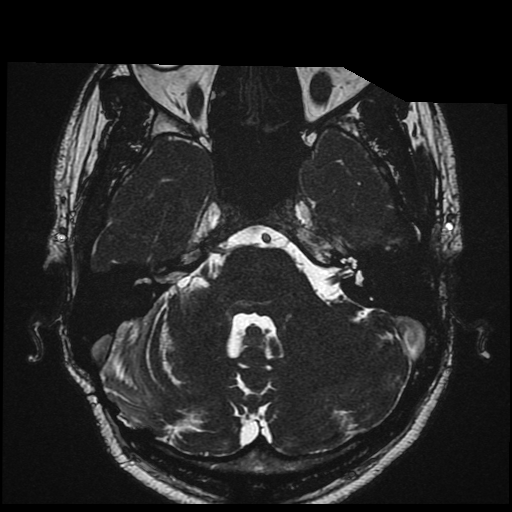
Routine MRI of the internal auditory meatuses and cerebellopontine angles, axial plane, 1.5 T, male patient. The patient's left is on the viewer's right. The plane is angled, so extents across slices are measured along the stack.
FIESTA, slice 44 of 76 (counted upward, 0.5 mm apart).
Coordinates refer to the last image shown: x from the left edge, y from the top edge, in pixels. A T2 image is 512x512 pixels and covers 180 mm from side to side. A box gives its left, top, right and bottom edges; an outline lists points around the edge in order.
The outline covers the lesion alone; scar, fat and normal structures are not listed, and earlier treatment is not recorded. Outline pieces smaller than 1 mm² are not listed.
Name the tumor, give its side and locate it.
Vestibular schwannoma (acoustic neuroma) on the right, box {"x1": 188, "y1": 276, "x2": 208, "y2": 290}. On this slice it is 7.3 mm along its longest axis and 5.5 mm across.
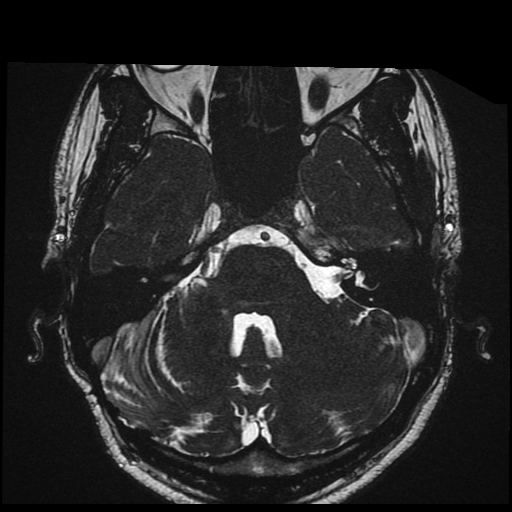
Slice 46 of 76, 1 mm higher.
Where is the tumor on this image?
The tumor on this image: box {"x1": 190, "y1": 277, "x2": 208, "y2": 289}. On this slice it is 6.7 mm along its longest axis and 5.1 mm across.
These levels pass through the upper part of the tumor, which is 14 mm tall in all.